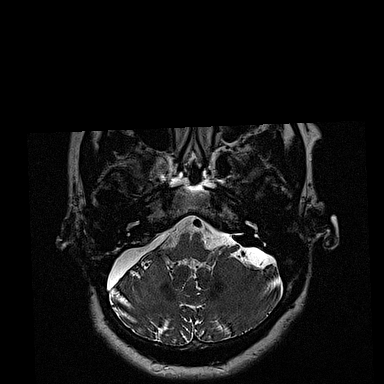
Axial MRI of the internal auditory canals at 3 T in a female patient, from routine clinical care. The patient's right is on the left of the image.
Slice 20 of 56, T2-weighted 3D SPACE (0.5 mm spacing, numbered from below).
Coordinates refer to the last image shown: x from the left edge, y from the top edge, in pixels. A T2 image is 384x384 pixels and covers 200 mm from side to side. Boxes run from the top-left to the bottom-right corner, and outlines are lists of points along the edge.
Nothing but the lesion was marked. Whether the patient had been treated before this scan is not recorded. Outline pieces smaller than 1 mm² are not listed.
Right vestibular schwannoma (acoustic neuroma): box left=142, top=238, right=148, bottom=243. On this slice it is 4 mm along its longest axis and 3.2 mm across. The tumor's outline begins on this slice and continues upward.
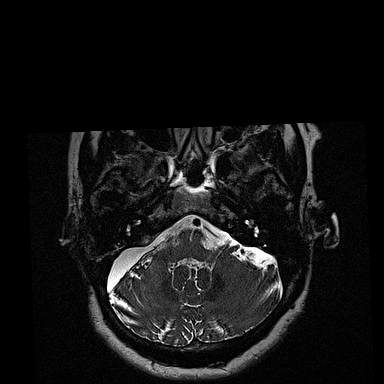
Slice 22 of 56, 1 mm higher.
Schwannoma, box left=141, top=234, right=151, bottom=244. On this slice it is 6.9 mm along its longest axis and 5.5 mm across. It is darker than the cerebrospinal fluid.
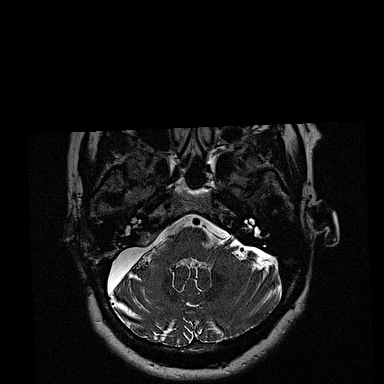
Slice 24 of 56, 1 mm higher.
Schwannoma, outline [143, 233], [140, 238], [140, 241], [139, 241], [139, 247], [148, 248], [149, 246], [151, 246], [153, 244], [153, 242], [156, 241], [156, 236], [151, 235], [151, 233]. On this slice it is 10 mm along its longest axis and 7.9 mm across. Compared with the bright fluid it appears gray.
These levels pass through the lower part of the tumor, which is 12 mm tall in all.